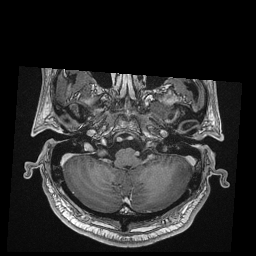
Routine clinical MRI of the inner ear region (axial, 1.5 T), man; right side of the patient on the left.
Contrast-enhanced T1-weighted, slice 33 of 116 (counted upward, 1.5 mm apart).
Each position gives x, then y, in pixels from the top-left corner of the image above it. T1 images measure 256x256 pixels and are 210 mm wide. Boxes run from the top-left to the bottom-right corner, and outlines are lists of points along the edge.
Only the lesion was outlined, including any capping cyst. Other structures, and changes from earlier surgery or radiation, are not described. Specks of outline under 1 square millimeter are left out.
Vestibular schwannoma on the right, box x1=98, y1=149, x2=107, y2=156. On this slice it is 8.3 mm along its longest axis and 6.6 mm across. This slice clips the lower edge of the tumor.
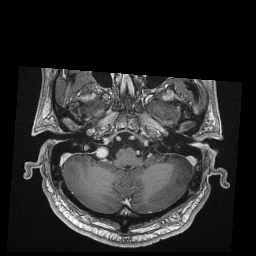
1.5 mm higher: slice 34/116.
Tumor: box x1=96, y1=146, x2=109, y2=159. On this slice it is 12 mm along its longest axis and 10 mm across. The lesion enhances.
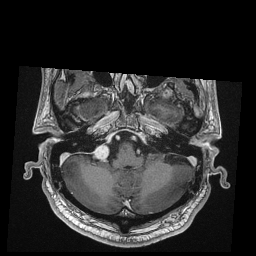
1.5 mm higher: slice 35/116.
Tumor: box x1=93, y1=144, x2=110, y2=161. On this slice it is 16 mm along its longest axis and 12 mm across. It enhances and is brighter than brain.
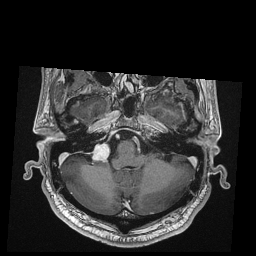
1.5 mm higher: slice 36/116.
Tumor: box x1=92, y1=143, x2=111, y2=162. On this slice it is 19 mm along its longest axis and 16 mm across.
These levels pass through the lower part of a right vestibular schwannoma that spans 21 mm from bottom to top.